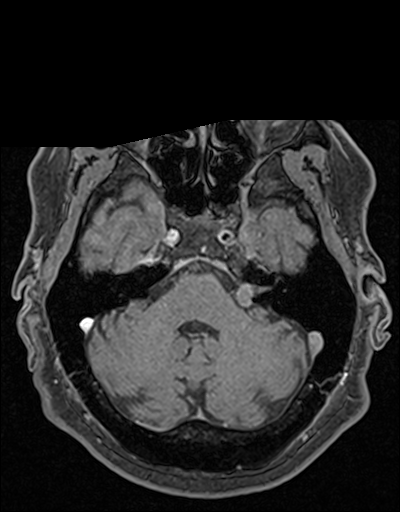
Routine MRI of the internal auditory meatuses and cerebellopontine angles, axial plane, 1.5 T, male patient. The patient's left is on the viewer's right.
Post-gadolinium T1-weighted image, slice 21/36 from the bottom; slice spacing 0.9 mm.
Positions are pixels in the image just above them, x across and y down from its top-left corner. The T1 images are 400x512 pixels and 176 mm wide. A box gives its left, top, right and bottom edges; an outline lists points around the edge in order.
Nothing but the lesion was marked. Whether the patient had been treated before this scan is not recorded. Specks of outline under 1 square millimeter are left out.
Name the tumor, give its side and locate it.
Vestibular schwannoma on the left, outline (x=235, y=298), (x=242, y=307), (x=250, y=307), (x=252, y=305), (x=252, y=298), (x=254, y=296), (x=271, y=291), (x=273, y=287), (x=270, y=285), (x=254, y=286), (x=251, y=283), (x=241, y=283), (x=238, y=285), (x=238, y=288), (x=235, y=291). It measures 17 x 11 mm on this slice (longest diameter and the width at right angles to it).
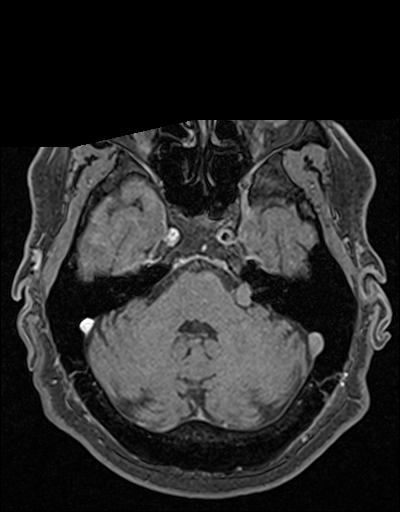
Slice 22 of 36, 0.9 mm higher.
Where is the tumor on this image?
The tumor on this image: outline (x=242, y=282), (x=238, y=286), (x=238, y=289), (x=236, y=291), (x=235, y=301), (x=238, y=305), (x=241, y=305), (x=242, y=307), (x=249, y=307), (x=251, y=305), (x=251, y=298), (x=252, y=298), (x=252, y=294), (x=253, y=294), (x=252, y=287), (x=250, y=287), (x=248, y=282). It measures 11 x 8.8 mm on this slice (longest diameter and the width at right angles to it).
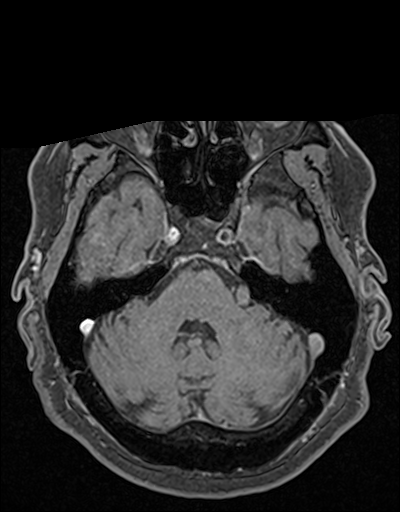
Slice 23 of 36, 0.9 mm higher.
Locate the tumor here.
The tumor on this image: outline (x=241, y=283), (x=236, y=289), (x=235, y=301), (x=236, y=301), (x=236, y=303), (x=238, y=303), (x=238, y=306), (x=249, y=307), (x=250, y=305), (x=252, y=305), (x=252, y=292), (x=251, y=292), (x=250, y=288), (x=248, y=287), (x=248, y=285). It measures 11 x 8.3 mm on this slice (longest diameter and the width at right angles to it).
These levels pass through the middle part of a left vestibular schwannoma that spans 11 mm from bottom to top.